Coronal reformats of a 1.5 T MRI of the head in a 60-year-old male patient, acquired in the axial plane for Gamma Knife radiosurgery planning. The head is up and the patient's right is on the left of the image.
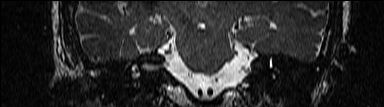
T2-weighted 3D turbo spin-echo, coronal plane 1 of 3, front to back.
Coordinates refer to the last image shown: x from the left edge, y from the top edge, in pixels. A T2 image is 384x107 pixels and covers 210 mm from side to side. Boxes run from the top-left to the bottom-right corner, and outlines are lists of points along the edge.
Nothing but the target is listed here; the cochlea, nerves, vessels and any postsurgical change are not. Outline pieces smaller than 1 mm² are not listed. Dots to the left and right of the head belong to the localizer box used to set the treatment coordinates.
There is a right-sided vestibular schwannoma (acoustic neuroma), box x1=142, y1=62, x2=169, y2=71. Transverse 15 mm, craniocaudal 4.9 mm in this plane. Compared with the bright fluid it appears gray.
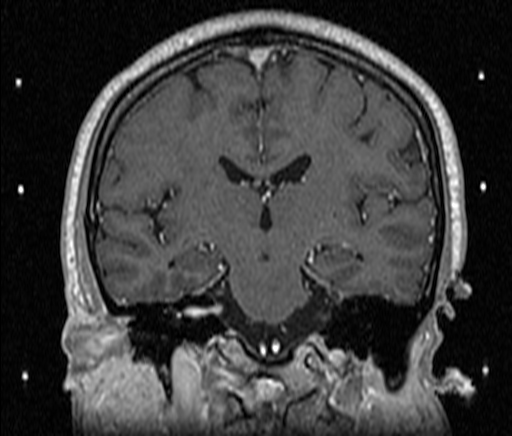
Contrast-enhanced T1-weighted 3D gradient-echo, same coronal plane.
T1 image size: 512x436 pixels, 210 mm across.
The tumor on this image: box x1=185, y1=305, x2=221, y2=317. Transverse 15 mm, craniocaudal 4.9 mm in this plane. Enhancement is strong and mostly uniform.
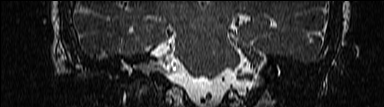
T2-weighted 3D turbo spin-echo, coronal plane 2 of 3, front to back.
The tumor on this image: box x1=136, y1=55, x2=177, y2=76. Transverse 22 mm, craniocaudal 11 mm in this plane.
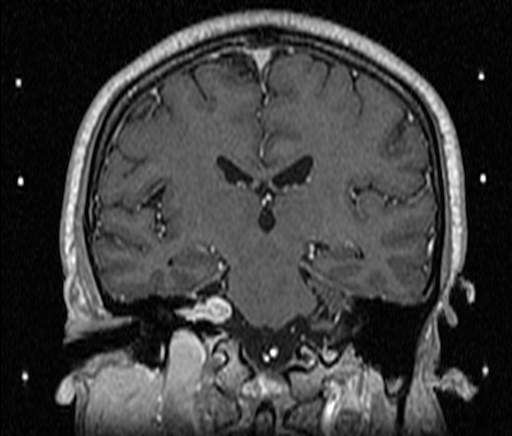
Contrast-enhanced T1-weighted 3D gradient-echo, same coronal plane.
The tumor on this image: box x1=177, y1=296, x2=232, y2=324. Transverse 23 mm, craniocaudal 11 mm in this plane. It enhances strongly and fairly evenly.
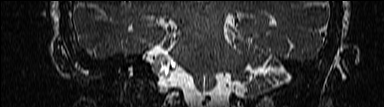
T2-weighted 3D turbo spin-echo, coronal plane 3 of 3, front to back.
The tumor on this image: box x1=151, y1=54, x2=177, y2=79. Transverse 14 mm, craniocaudal 14 mm in this plane.
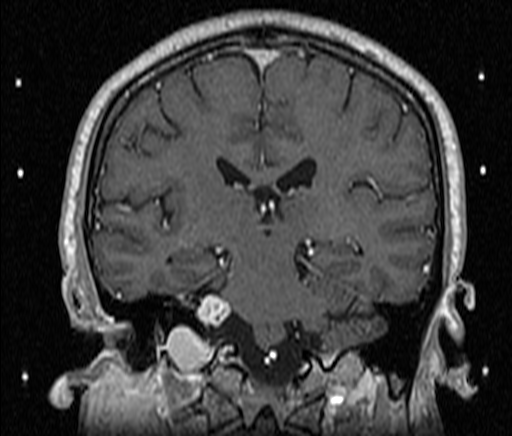
Contrast-enhanced T1-weighted 3D gradient-echo, same coronal plane.
The tumor on this image: box x1=197, y1=295, x2=231, y2=327. Transverse 14 mm, craniocaudal 13 mm in this plane. It enhances and is brighter than brain.
From the outlines on all axial T1 slices, the tumor spans 23 mm from side to side, 15 mm from front to back and 14 mm from bottom to top; its volume is 1.4 cm³.